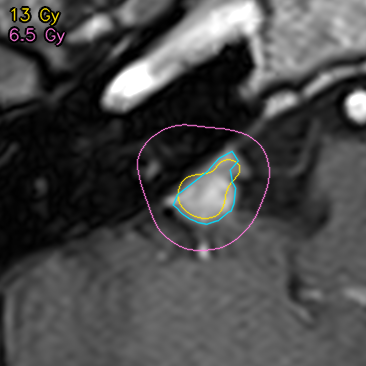
Gamma Knife treatment plan for a 60-year-old man, shown on enlarged axial MRI (50 mm across). The patient's right is on the left of the image.
T1-weighted with contrast, lower part of the target.
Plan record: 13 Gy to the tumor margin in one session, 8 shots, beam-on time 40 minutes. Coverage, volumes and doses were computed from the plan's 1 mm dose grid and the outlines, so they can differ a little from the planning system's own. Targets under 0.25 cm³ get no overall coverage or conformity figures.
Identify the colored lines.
The cyan line is the outline of the target, a right vestibular schwannoma. The yellow line is the prescription isodose, 13 Gy, and the pink line is half of it, 6.5 Gy. On this slice about 76% of the target is inside the prescription isodose, and the rest lies outside it.
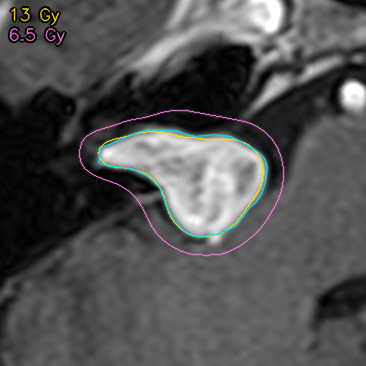
Level of the largest cross-section, T1-weighted with contrast.
On this slice about 95% of the target is inside the prescription isodose.
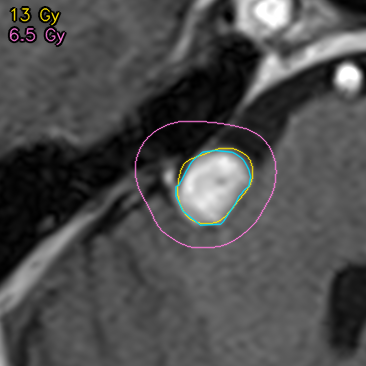
T1-weighted with contrast, upper part of the target.
On this slice about 98% of the target is inside the prescription isodose.
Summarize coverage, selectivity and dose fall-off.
The target volume is 1.4 cm³ and the prescription isodose volume is 1.4 cm³. Coverage is about 95% and selectivity about 0.93, for a Paddick conformity index of about 0.88. The gradient index is about 2.9. The maximum dose is about 25 Gy, so the prescription falls on the 51% isodose.